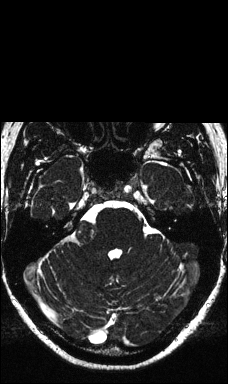
Axial MRI of the internal auditory canals at 1.5 T in a female patient, from routine clinical care. The patient's right is on the left of the image.
Slice 31 of 48, heavily T2-weighted 3D CISS (0.6 mm spacing, numbered from below).
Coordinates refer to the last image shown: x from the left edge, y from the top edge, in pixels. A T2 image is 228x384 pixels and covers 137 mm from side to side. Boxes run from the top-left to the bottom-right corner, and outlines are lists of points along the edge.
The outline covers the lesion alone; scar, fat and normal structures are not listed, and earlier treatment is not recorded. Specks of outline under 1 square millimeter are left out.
Acoustic neuroma (vestibular schwannoma) on the right, box x1=77, y1=220, x2=97, y2=244. On this slice it is 14 mm along its longest axis and 13 mm across. Its signal is lower than that of CSF on this sequence.
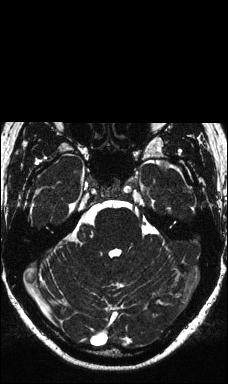
Slice 33 of 48.
Tumor: box x1=77, y1=224, x2=95, y2=242. On this slice it is 12 mm along its longest axis and 11 mm across. Compared with the bright fluid it appears gray.
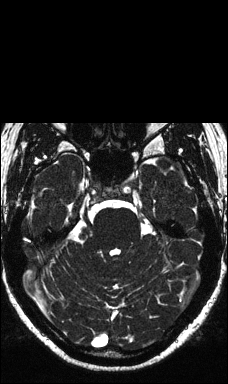
Slice 35 of 48.
Tumor: box x1=79, y1=226, x2=93, y2=240. On this slice it is 9.6 mm along its longest axis and 9 mm across.
These levels pass through the upper part of a right acoustic neuroma (vestibular schwannoma) that spans 17 mm from bottom to top.